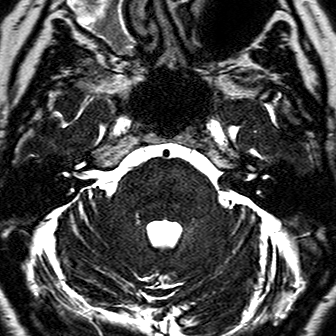
Routine MRI of the internal auditory meatuses and cerebellopontine angles, axial plane, 1.5 T, woman. The patient's left is on the viewer's right. The slices are somewhat oblique; heights and depths follow the stack.
T2-weighted 3D DRIVE, slice 22 of 40 (counted upward, 0.7 mm apart).
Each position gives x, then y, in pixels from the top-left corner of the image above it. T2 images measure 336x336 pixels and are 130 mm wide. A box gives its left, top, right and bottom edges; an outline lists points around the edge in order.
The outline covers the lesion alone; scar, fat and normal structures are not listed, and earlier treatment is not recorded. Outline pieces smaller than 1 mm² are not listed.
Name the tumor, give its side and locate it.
On the patient's left side there is a vestibular schwannoma: outline [218, 189], [219, 189], [219, 191], [231, 190], [232, 187], [234, 186], [234, 184], [237, 181], [243, 181], [243, 180], [247, 179], [247, 173], [245, 173], [245, 172], [225, 172], [225, 173], [222, 173], [217, 179]. On this slice it is 13 mm along its longest axis and 7.3 mm across. It is darker than the cerebrospinal fluid.
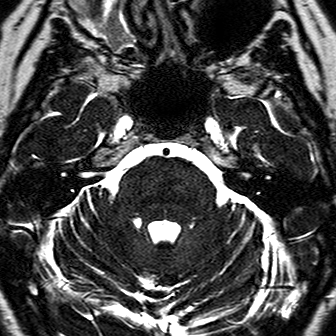
Slice 24 of 40.
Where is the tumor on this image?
The tumor on this image: box left=223, top=173, right=246, bottom=179. On this slice it is 9.1 mm along its longest axis and 3.7 mm across. This is the highest slice with a tumor outline.
These levels pass through the upper part of a left vestibular schwannoma that spans 7 mm from bottom to top.